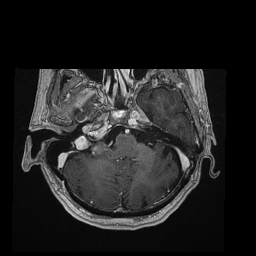
Routine clinical MRI of the inner ear region (axial, 1.5 T), female patient; right side of the patient on the left.
Post-gadolinium T1-weighted, slice 30 of 116 (counted upward, 1.5 mm apart).
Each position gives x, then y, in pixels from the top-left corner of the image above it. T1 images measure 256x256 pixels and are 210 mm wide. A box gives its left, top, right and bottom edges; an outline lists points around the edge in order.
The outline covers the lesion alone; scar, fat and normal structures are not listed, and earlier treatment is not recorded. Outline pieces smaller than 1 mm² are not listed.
Acoustic neuroma (vestibular schwannoma) on the right, box {"x1": 92, "y1": 142, "x2": 106, "y2": 154}. Longest in-plane diameter 14 mm, perpendicular width 11 mm. This slice clips the lower edge of the tumor.
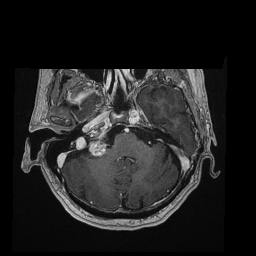
1.5 mm higher: slice 31/116.
Schwannoma, box {"x1": 89, "y1": 140, "x2": 109, "y2": 157}. Longest in-plane diameter 18 mm, perpendicular width 16 mm. It enhances unevenly, with darker areas inside.
These levels pass through the lower part of a right acoustic neuroma (vestibular schwannoma) that spans 21 mm from bottom to top.